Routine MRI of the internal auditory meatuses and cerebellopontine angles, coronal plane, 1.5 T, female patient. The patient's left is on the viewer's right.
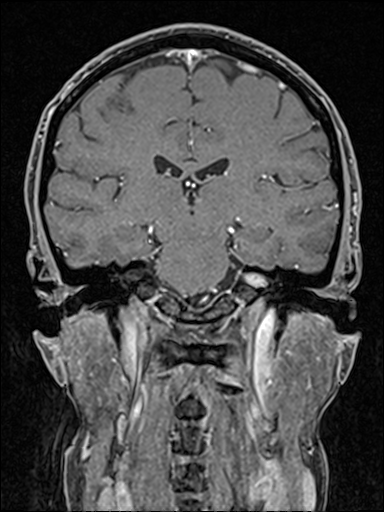
Slice 17 of 36, post-gadolinium T1-weighted (0.9 mm spacing, numbered from anterior to posterior).
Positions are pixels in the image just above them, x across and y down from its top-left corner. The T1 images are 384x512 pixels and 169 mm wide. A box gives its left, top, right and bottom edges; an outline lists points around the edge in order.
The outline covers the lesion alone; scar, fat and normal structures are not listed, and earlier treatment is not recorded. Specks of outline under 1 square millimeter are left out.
On the patient's left side there is a vestibular schwannoma (acoustic neuroma): outline (x=235, y=272), (x=234, y=279), (x=239, y=279), (x=239, y=281), (x=243, y=281), (x=245, y=284), (x=251, y=285), (x=251, y=287), (x=257, y=288), (x=268, y=286), (x=269, y=279), (x=263, y=274), (x=256, y=272), (x=242, y=273), (x=241, y=269), (x=238, y=269), (x=238, y=272). Longest in-plane diameter 16 mm, perpendicular width 7.2 mm. It is bright after contrast.
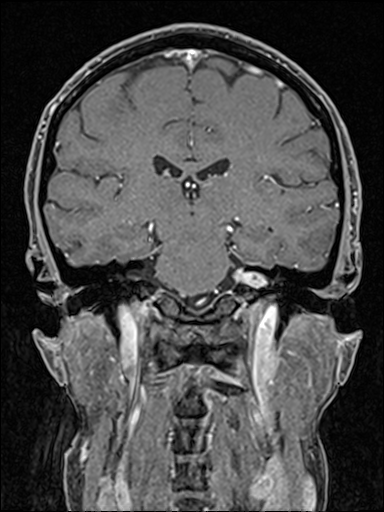
0.9 mm further back: slice 18/36.
Schwannoma, outline (x=232, y=275), (x=233, y=281), (x=253, y=288), (x=267, y=287), (x=269, y=284), (x=269, y=279), (x=266, y=278), (x=264, y=274), (x=254, y=271), (x=245, y=272), (x=242, y=268), (x=238, y=268), (x=237, y=270), (x=235, y=270), (x=235, y=272). Longest in-plane diameter 17 mm, perpendicular width 7.3 mm.
These levels pass through the front part of the tumor, which measures 16 mm from front to back in all.